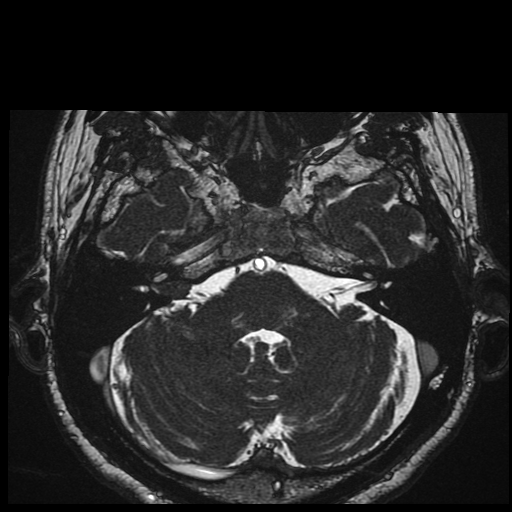
Routine MRI of the internal auditory meatuses and cerebellopontine angles, axial plane, 1.5 T, man. The patient's left is on the viewer's right.
High-resolution T2-weighted (FIESTA), slice 39 of 64 (counted upward, 0.5 mm apart).
Findings:
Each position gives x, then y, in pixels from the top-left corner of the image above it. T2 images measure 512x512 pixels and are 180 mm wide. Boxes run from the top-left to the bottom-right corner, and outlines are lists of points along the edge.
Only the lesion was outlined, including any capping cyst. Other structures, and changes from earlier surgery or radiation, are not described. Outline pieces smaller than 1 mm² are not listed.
Vestibular schwannoma on the right, outline (157 286), (157 289), (164 295), (169 295), (173 298), (178 298), (178 299), (184 299), (185 297), (189 296), (190 292), (192 290), (192 283), (185 282), (185 281), (166 281), (166 282), (163 282). Longest in-plane diameter 12 mm, perpendicular width 7.2 mm. Its signal is lower than that of CSF on this sequence.
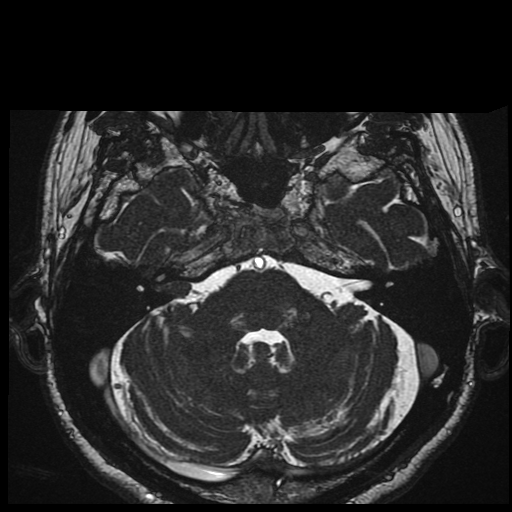
1 mm higher: slice 41/64.
Tumor: outline (167 286), (167 289), (173 295), (176 295), (179 298), (184 298), (185 296), (187 296), (190 293), (191 283), (171 282). Longest in-plane diameter 8.6 mm, perpendicular width 6.5 mm.
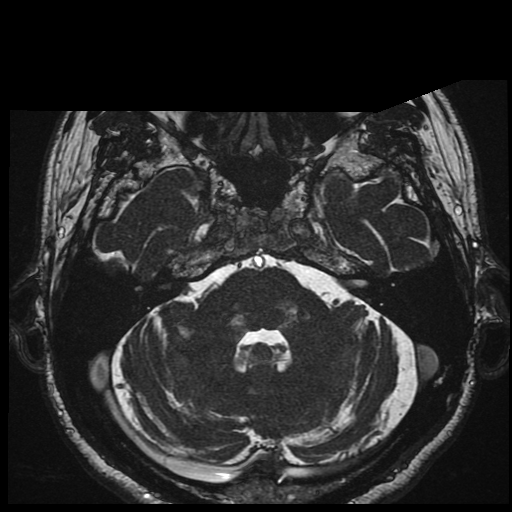
1 mm higher: slice 43/64.
Tumor: box {"x1": 172, "y1": 282, "x2": 190, "y2": 295}. Longest in-plane diameter 7.4 mm, perpendicular width 5 mm. This is the highest slice with a tumor outline.
Impression:
Largest axial size 12 x 7.2 mm, craniocaudal extent 5.5 mm, volume 0.23 cm³ (from the T2 outlines on all slices).